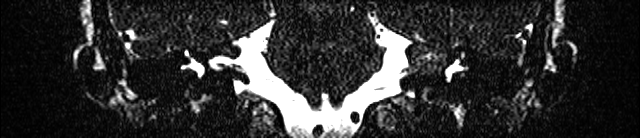
Routine MRI of the internal auditory meatuses and cerebellopontine angles, coronal plane, 1.5 T, female patient. The patient's left is on the viewer's right. These are multiplanar reformats.
Slice 36 of 68, T2-weighted (0.4 mm spacing, numbered from anterior to posterior).
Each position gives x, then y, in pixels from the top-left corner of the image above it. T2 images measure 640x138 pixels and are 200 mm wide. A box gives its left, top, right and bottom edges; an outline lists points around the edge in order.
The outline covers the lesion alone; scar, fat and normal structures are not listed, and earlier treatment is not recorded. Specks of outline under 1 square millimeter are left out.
Left vestibular schwannoma: box {"x1": 409, "y1": 45, "x2": 452, "y2": 75}. Longest in-plane diameter 14 mm, perpendicular width 12 mm. Its signal is lower than that of CSF on this sequence.
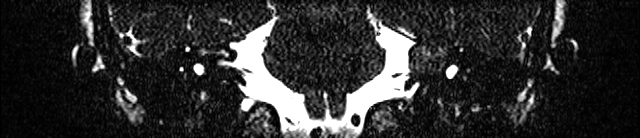
1.2 mm further back: slice 39/68.
The tumor on this image: box {"x1": 410, "y1": 45, "x2": 452, "y2": 75}. Longest in-plane diameter 14 mm, perpendicular width 11 mm.
These levels pass through the middle part of a left vestibular schwannoma that spans 13 mm from front to back.